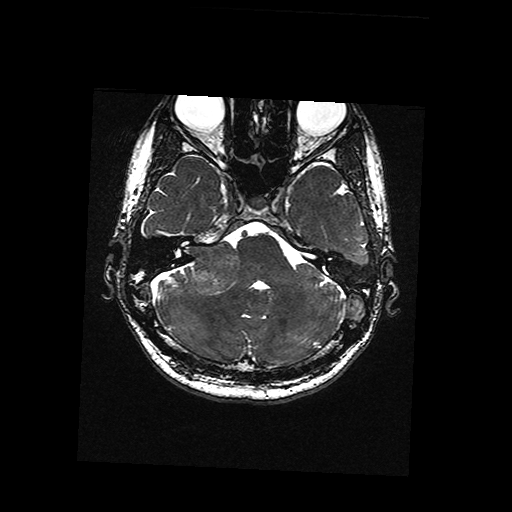
Routine MRI of the internal auditory meatuses and cerebellopontine angles, axial plane, 1.5 T, male patient. The patient's left is on the viewer's right.
High-resolution T2-weighted (FIESTA) image, slice 96/144 from the bottom; slice spacing 0.4 mm.
FINDINGS:
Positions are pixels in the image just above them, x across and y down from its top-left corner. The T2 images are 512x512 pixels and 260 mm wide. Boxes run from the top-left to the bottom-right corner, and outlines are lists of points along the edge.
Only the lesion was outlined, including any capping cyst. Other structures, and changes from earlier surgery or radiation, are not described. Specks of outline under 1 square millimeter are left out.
There is a right-sided acoustic neuroma (vestibular schwannoma), outline (227, 242), (222, 242), (214, 247), (191, 246), (191, 253), (194, 256), (194, 288), (199, 294), (219, 295), (232, 289), (238, 282), (241, 273), (240, 257). It measures 30 x 29 mm on this slice (longest diameter and the width at right angles to it). Its signal is lower than that of CSF on this sequence.
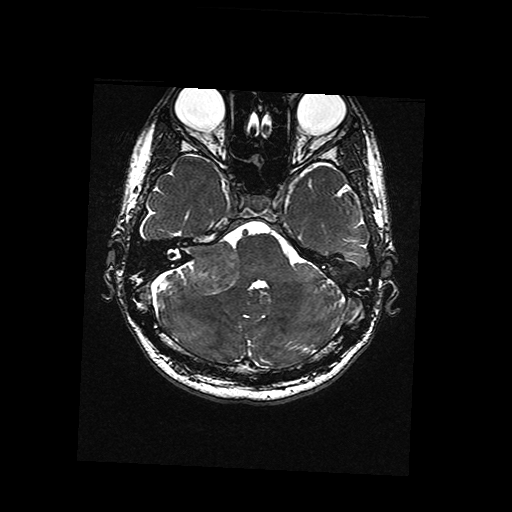
1.2 mm higher: slice 99/144.
The tumor on this image: outline (227, 242), (217, 243), (216, 245), (199, 245), (189, 250), (189, 254), (195, 259), (194, 287), (196, 291), (205, 296), (217, 295), (229, 290), (240, 277), (240, 257). It measures 30 x 29 mm on this slice (longest diameter and the width at right angles to it). It is darker than the cerebrospinal fluid.
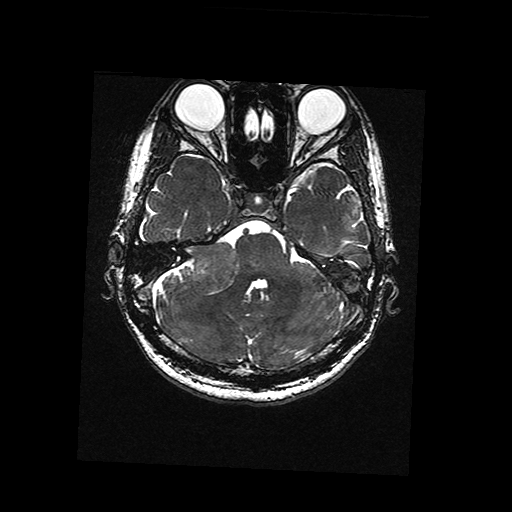
1.2 mm higher: slice 102/144.
The tumor on this image: outline (227, 242), (218, 242), (201, 247), (191, 246), (192, 254), (195, 257), (191, 279), (198, 295), (206, 297), (222, 294), (233, 284), (239, 270), (239, 257). It measures 31 x 28 mm on this slice (longest diameter and the width at right angles to it). Its signal is lower than that of CSF on this sequence.
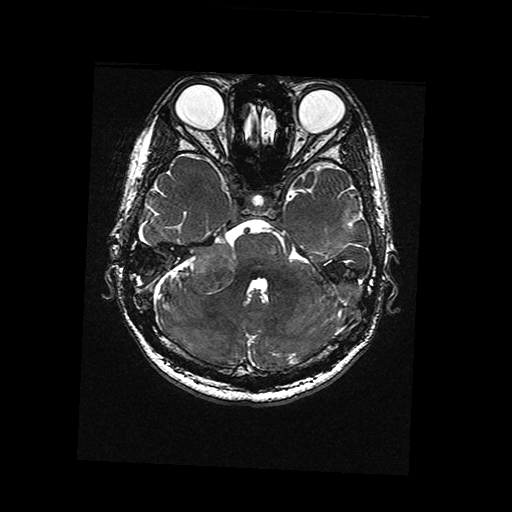
1.2 mm higher: slice 105/144.
The tumor on this image: outline (228, 244), (215, 243), (188, 248), (189, 253), (197, 255), (192, 275), (192, 287), (197, 295), (203, 297), (215, 295), (227, 289), (234, 281), (237, 273), (237, 260). It measures 30 x 29 mm on this slice (longest diameter and the width at right angles to it).
Impression:
The tumor is at its widest on slice 102: 31 x 28 mm. Over all slices it is 24 mm tall, with a volume of 8.0 cm³.